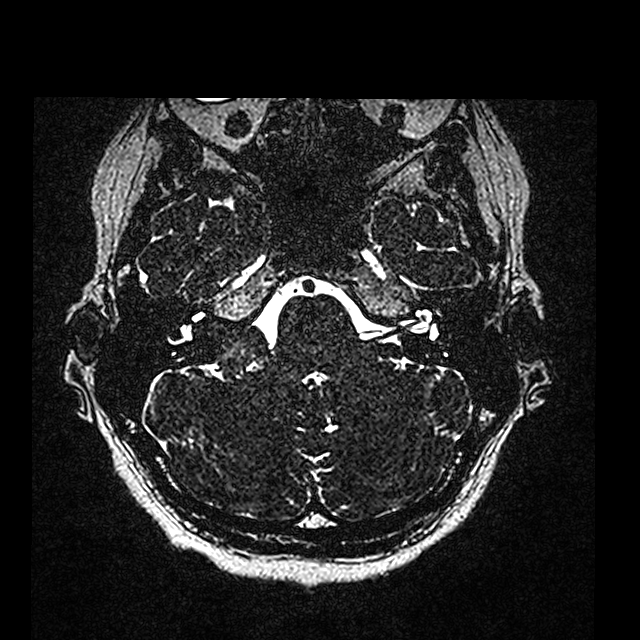
Axial MRI of the internal auditory canals at 1.5 T in a woman, from routine clinical care. The patient's right is on the left of the image. The plane is angled, so extents across slices are measured along the stack.
Slice 35 of 72, T2-weighted 3D SPACE (0.6 mm spacing, numbered from below).
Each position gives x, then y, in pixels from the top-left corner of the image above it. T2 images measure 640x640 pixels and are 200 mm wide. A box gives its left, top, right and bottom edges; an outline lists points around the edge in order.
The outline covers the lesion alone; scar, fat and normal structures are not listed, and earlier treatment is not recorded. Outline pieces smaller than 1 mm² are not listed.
Right acoustic neuroma (vestibular schwannoma): outline (x=206, y=326), (x=206, y=334), (x=214, y=343), (x=217, y=361), (x=225, y=376), (x=230, y=378), (x=237, y=376), (x=245, y=367), (x=263, y=357), (x=267, y=352), (x=267, y=339), (x=258, y=327), (x=230, y=327), (x=219, y=321), (x=212, y=321). On this slice it is 21 mm along its longest axis and 18 mm across. Compared with the bright fluid it appears gray.
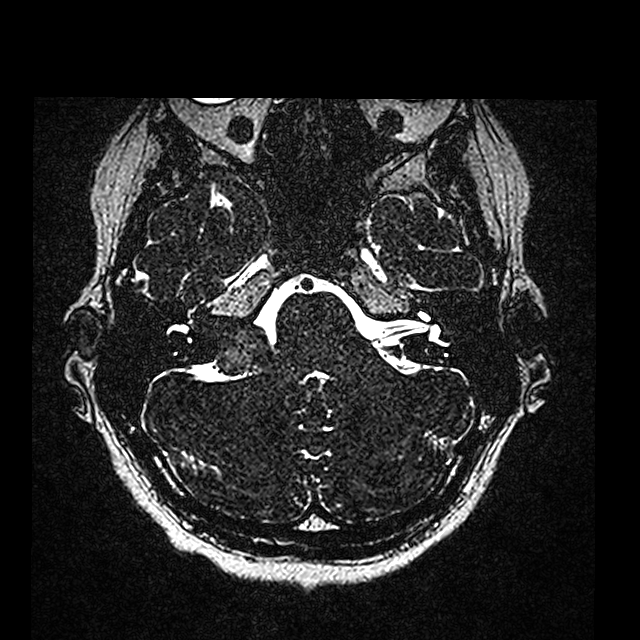
1.2 mm higher: slice 37/72.
Schwannoma, outline (x=195, y=321), (x=195, y=329), (x=215, y=344), (x=217, y=365), (x=224, y=374), (x=263, y=370), (x=273, y=363), (x=273, y=353), (x=263, y=328), (x=248, y=323). On this slice it is 28 mm along its longest axis and 18 mm across.
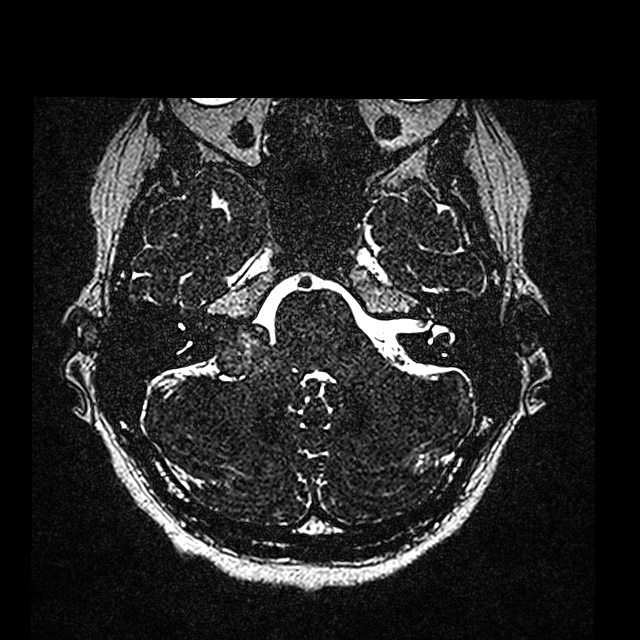
1.2 mm higher: slice 39/72.
Schwannoma, outline (x=219, y=328), (x=214, y=342), (x=218, y=353), (x=217, y=365), (x=223, y=374), (x=249, y=376), (x=271, y=367), (x=274, y=356), (x=269, y=346), (x=269, y=334), (x=264, y=327), (x=238, y=325). On this slice it is 20 mm along its longest axis and 19 mm across. Its signal is lower than that of CSF on this sequence.
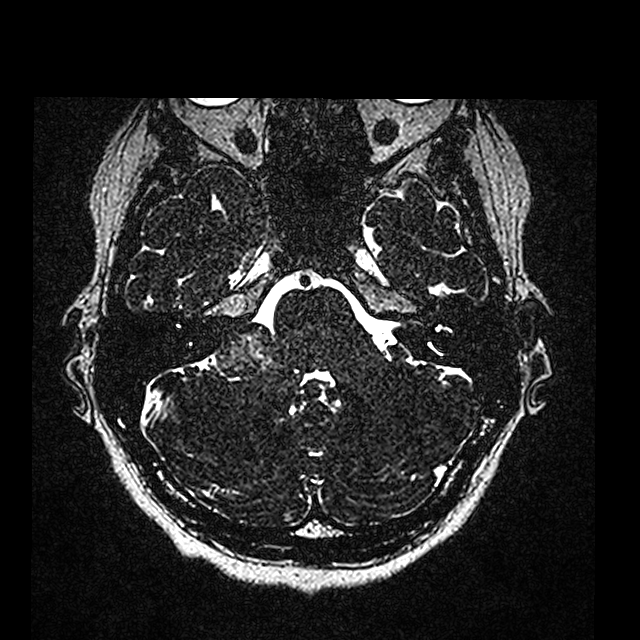
1.2 mm higher: slice 41/72.
Schwannoma, outline (x=225, y=333), (x=217, y=353), (x=217, y=363), (x=228, y=377), (x=251, y=379), (x=268, y=376), (x=279, y=370), (x=280, y=352), (x=271, y=339), (x=268, y=328), (x=258, y=323), (x=247, y=323), (x=229, y=329). On this slice it is 20 mm along its longest axis and 20 mm across.
Right acoustic neuroma (vestibular schwannoma), 28 x 18 mm at its widest on T2, 17 mm craniocaudally; volume 3.0 cm³.